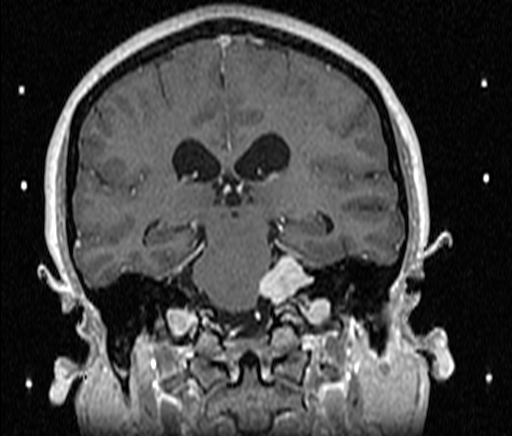
Coronal reformats of a 1.5 T MRI of the head in a 48-year-old woman, acquired in the axial plane for Gamma Knife radiosurgery planning. The head is up and the patient's right is on the left of the image.
T1-weighted with contrast, coronal plane 1 of 3, front to back.
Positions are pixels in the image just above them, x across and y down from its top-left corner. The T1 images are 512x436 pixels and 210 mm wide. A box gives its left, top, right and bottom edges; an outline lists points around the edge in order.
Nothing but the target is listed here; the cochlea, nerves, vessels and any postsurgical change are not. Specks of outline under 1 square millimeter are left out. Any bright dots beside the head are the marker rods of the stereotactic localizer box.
On the patient's left side there is a vestibular schwannoma: box x1=259, y1=255, x2=313, y2=305. Transverse 22 mm, craniocaudal 21 mm in this plane. It enhances strongly and fairly evenly.
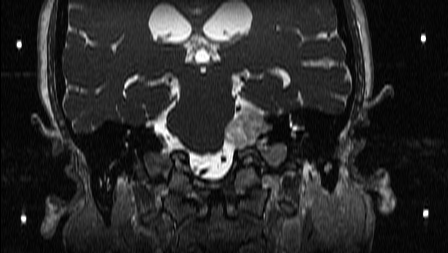
The same plane, thin-slice T2-weighted CISS.
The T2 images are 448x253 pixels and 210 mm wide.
Schwannoma, box x1=225, y1=105, x2=272, y2=149. Transverse 22 mm, craniocaudal 21 mm in this plane. It is darker than the cerebrospinal fluid.
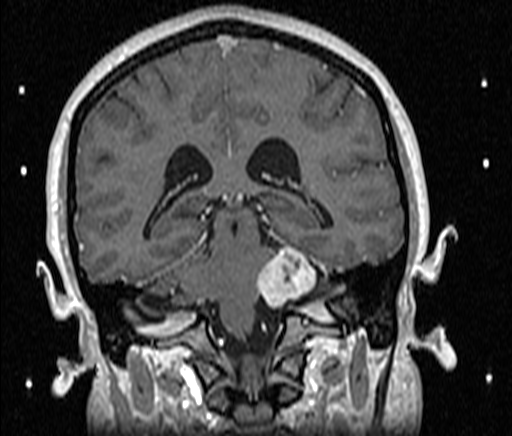
T1-weighted with contrast, coronal plane 2 of 3, front to back.
Schwannoma, box x1=256, y1=247, x2=316, y2=308. Transverse 25 mm, craniocaudal 25 mm in this plane. It is bright after contrast.
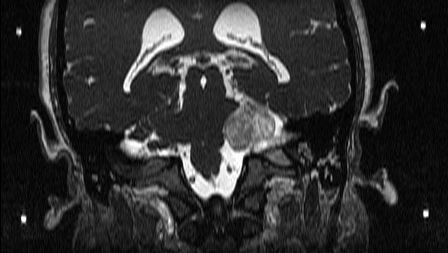
The same plane, thin-slice T2-weighted CISS.
Schwannoma, box x1=222, y1=99, x2=274, y2=152. Transverse 24 mm, craniocaudal 25 mm in this plane.
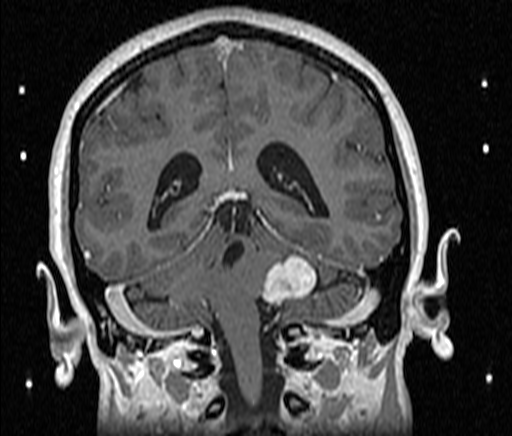
T1-weighted with contrast, coronal plane 3 of 3, front to back.
Schwannoma, box x1=262, y1=255, x2=316, y2=302. Transverse 22 mm, craniocaudal 19 mm in this plane.
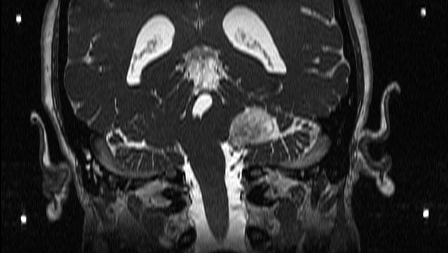
The same plane, thin-slice T2-weighted CISS.
Schwannoma, box x1=227, y1=106, x2=274, y2=147. Transverse 22 mm, craniocaudal 19 mm in this plane.
Overall extent on T1: 25 mm transverse, 25 mm anteroposterior, 26 mm craniocaudal. Volume 6.2 cm³.